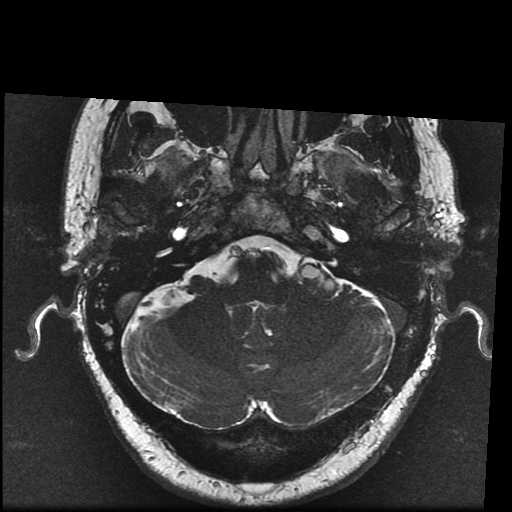
Routine clinical MRI of the inner ear region (axial, 1.5 T), female patient; right side of the patient on the left.
Heavily T2-weighted 3D FIESTA image, slice 15/64 from the bottom; slice spacing 0.5 mm.
FINDINGS:
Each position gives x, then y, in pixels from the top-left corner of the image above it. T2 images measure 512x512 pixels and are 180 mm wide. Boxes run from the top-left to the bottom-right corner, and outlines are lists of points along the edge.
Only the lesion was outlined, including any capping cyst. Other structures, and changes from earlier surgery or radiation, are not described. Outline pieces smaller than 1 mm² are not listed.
Vestibular schwannoma (acoustic neuroma) on the left, outline [302, 265], [301, 269], [299, 270], [299, 278], [302, 283], [302, 287], [307, 293], [309, 293], [312, 297], [319, 299], [330, 299], [338, 291], [337, 282], [331, 275], [327, 274], [323, 269], [312, 263], [306, 263], [305, 265]. Longest in-plane diameter 16 mm, perpendicular width 10 mm. It is darker than the cerebrospinal fluid.
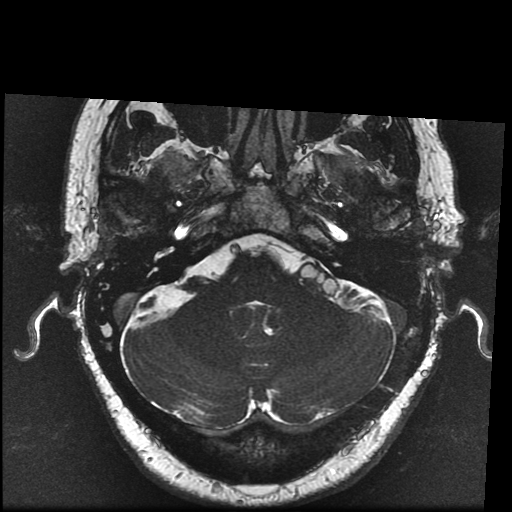
Slice 17 of 64.
Tumor: outline [303, 263], [299, 268], [298, 278], [303, 282], [304, 288], [313, 295], [321, 297], [322, 299], [334, 297], [339, 290], [339, 283], [336, 281], [336, 279], [324, 271], [320, 265], [315, 265], [311, 262]. Longest in-plane diameter 16 mm, perpendicular width 10 mm.
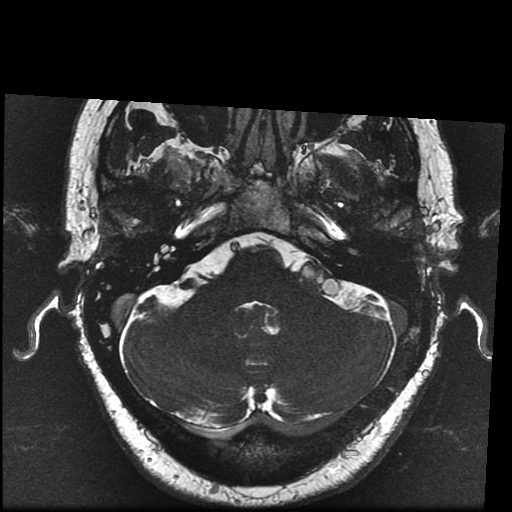
Slice 19 of 64.
Tumor: outline [302, 265], [299, 272], [299, 278], [304, 285], [305, 291], [312, 294], [324, 295], [326, 297], [335, 297], [339, 294], [340, 282], [335, 276], [329, 273], [321, 263], [316, 261], [308, 261]. Longest in-plane diameter 16 mm, perpendicular width 11 mm.
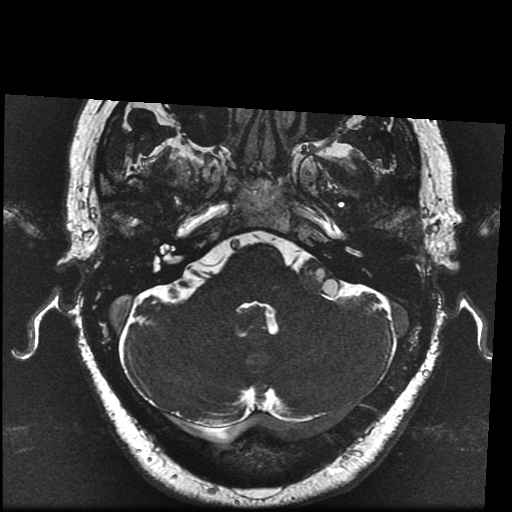
Slice 21 of 64.
Tumor: outline [306, 261], [305, 265], [299, 271], [299, 282], [305, 290], [308, 292], [320, 293], [326, 297], [336, 297], [338, 295], [338, 291], [342, 288], [340, 281], [337, 280], [324, 267], [323, 264], [319, 263], [316, 259], [309, 259]. Longest in-plane diameter 16 mm, perpendicular width 11 mm.
Summary:
These levels pass through the lower part of the tumor, which is 22 mm tall in all.